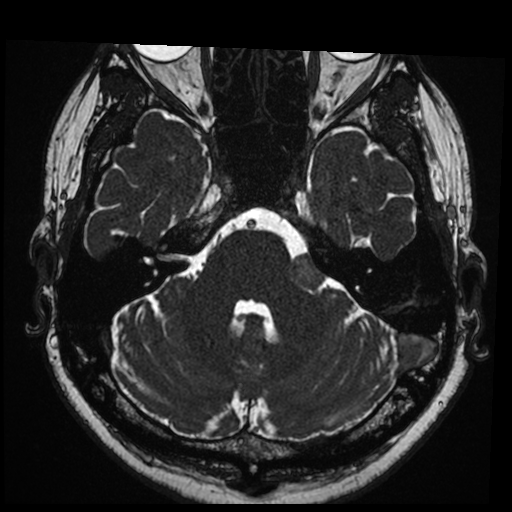
Axial 1.5 T MRI through the temporal bones and posterior fossa of a male patient; standard radiological display.
Slice 67 of 116, FIESTA (0.5 mm spacing, numbered from below).
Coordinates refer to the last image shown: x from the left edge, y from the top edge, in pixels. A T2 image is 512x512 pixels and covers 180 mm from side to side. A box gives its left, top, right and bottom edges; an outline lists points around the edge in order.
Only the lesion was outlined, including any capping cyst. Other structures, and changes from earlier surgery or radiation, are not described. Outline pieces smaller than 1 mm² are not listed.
There is a left-sided vestibular schwannoma, box [292, 253, 326, 290]. It measures 14 x 11 mm on this slice (longest diameter and the width at right angles to it). Its signal is lower than that of CSF on this sequence.
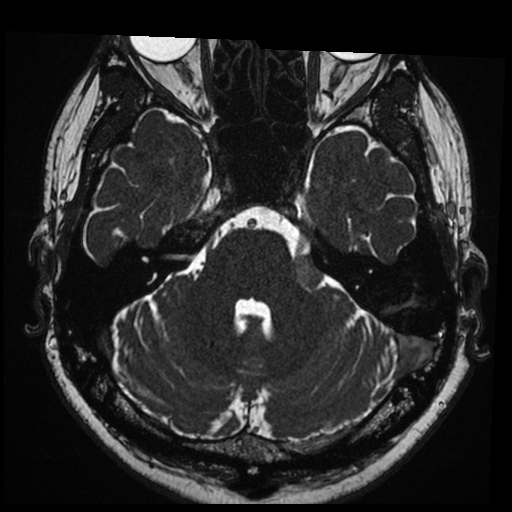
Slice 69 of 116, 1 mm higher.
Schwannoma, box [296, 255, 323, 289]. It measures 13 x 8.5 mm on this slice (longest diameter and the width at right angles to it).
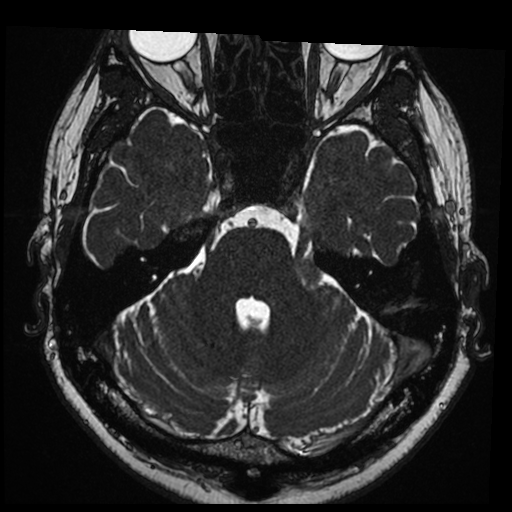
Slice 71 of 116, 1 mm higher.
Schwannoma, box [300, 259, 320, 285]. It measures 10 x 6.5 mm on this slice (longest diameter and the width at right angles to it).
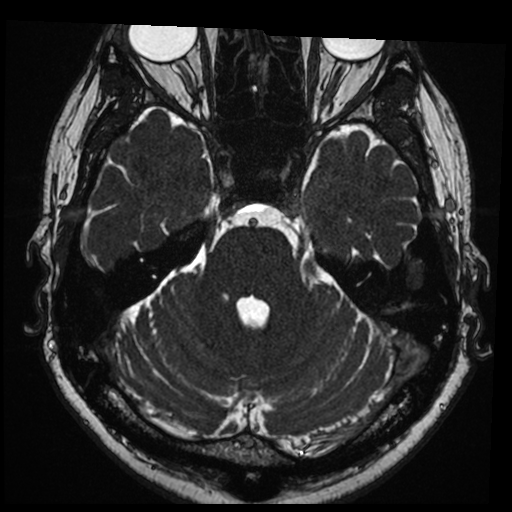
Slice 73 of 116, 1 mm higher.
Schwannoma, box [304, 261, 315, 273]. It measures 5.4 x 3.9 mm on this slice (longest diameter and the width at right angles to it). The tumor's outline ends on this slice.
These levels pass through the upper part of the tumor, which is 16 mm tall in all.